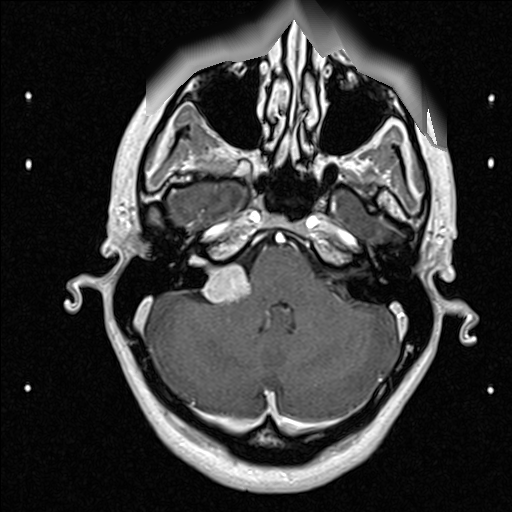
Axial MRI of the head at 1.5 T in a 45-year-old woman, acquired for Gamma Knife radiosurgery planning. The patient's right is on the left of the image.
Contrast-enhanced T1-weighted 3D gradient-echo image, slice 32/120 from the bottom; slice spacing 1.5 mm.
Findings:
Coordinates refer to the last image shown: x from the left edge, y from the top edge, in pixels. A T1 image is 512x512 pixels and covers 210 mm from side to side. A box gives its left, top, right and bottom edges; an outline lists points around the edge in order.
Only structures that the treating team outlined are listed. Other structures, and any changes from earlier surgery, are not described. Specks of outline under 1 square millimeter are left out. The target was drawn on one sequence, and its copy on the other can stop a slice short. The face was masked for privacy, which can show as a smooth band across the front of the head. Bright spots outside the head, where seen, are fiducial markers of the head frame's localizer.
There is a right-sided vestibular schwannoma (acoustic neuroma), box x1=204, y1=264, x2=251, y2=304. It measures 19 x 16 mm on this slice (longest diameter and the width at right angles to it). Enhancement is strong and mostly uniform.
The right cochlea: 2 parts, box x1=188, y1=248, x2=195, y2=256; box x1=196, y1=250, x2=200, y2=254.
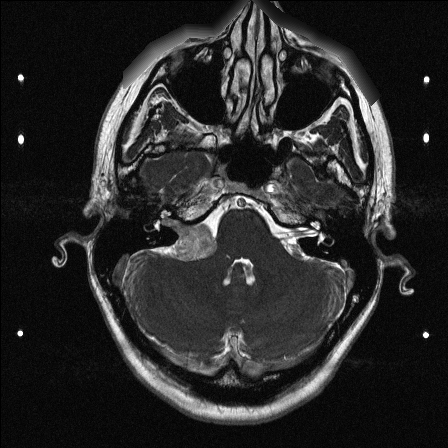
High-resolution T2-weighted (CISS) image at about the same level (slice 28 of 80).
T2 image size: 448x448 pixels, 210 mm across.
Tumor: box x1=174, y1=222, x2=217, y2=260. It measures 22 x 19 mm on this slice (longest diameter and the width at right angles to it). Its signal is lower than that of CSF on this sequence.
The right cochlea: box x1=160, y1=210, x2=171, y2=218.
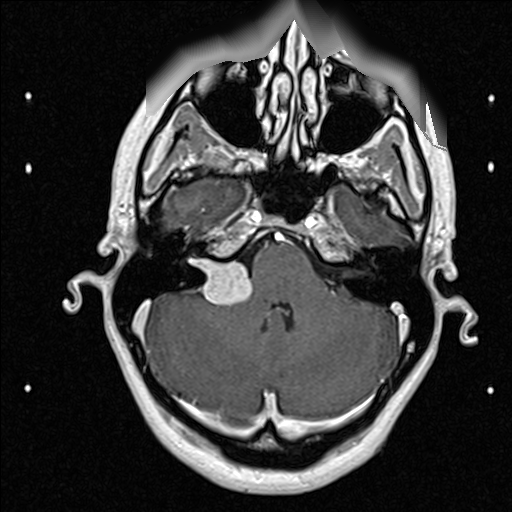
Slice 33 of 120, contrast-enhanced T1-weighted 3D gradient-echo.
Tumor: box x1=188, y1=258, x2=253, y2=305. It measures 30 x 20 mm on this slice (longest diameter and the width at right angles to it). Enhancement is strong and mostly uniform.
The right cochlea: box x1=189, y1=249, x2=198, y2=256.
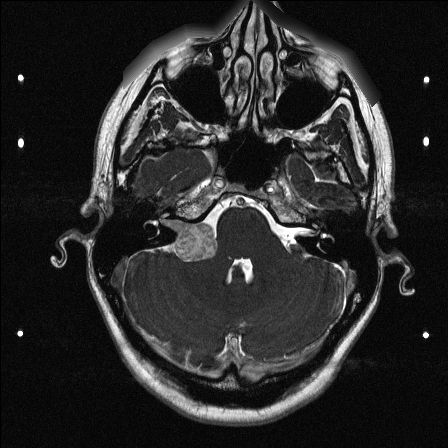
High-resolution T2-weighted (CISS) image at about the same level (slice 29 of 80).
Tumor: box x1=161, y1=219, x2=218, y2=261. It measures 30 x 21 mm on this slice (longest diameter and the width at right angles to it). Its signal is lower than that of CSF on this sequence.
The right cochlea: box x1=162, y1=213, x2=169, y2=218.
Summary:
These levels pass through the lower part of a right vestibular schwannoma (acoustic neuroma) that spans 20 mm from bottom to top.
At its closest, the tumor reaches to within a millimeter of the cochlea.